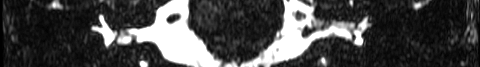
Coronal 3 T MRI through the temporal bones and posterior fossa of a male patient; standard radiological display.
Slice 41 of 85, thin-slice T2-weighted (0.3 mm spacing, numbered from anterior to posterior).
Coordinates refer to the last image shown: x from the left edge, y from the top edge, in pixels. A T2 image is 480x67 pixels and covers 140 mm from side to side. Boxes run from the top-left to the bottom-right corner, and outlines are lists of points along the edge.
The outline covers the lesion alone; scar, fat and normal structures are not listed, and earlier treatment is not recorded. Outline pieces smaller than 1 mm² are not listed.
On the patient's left side there is an acoustic neuroma (vestibular schwannoma): box {"left": 304, "top": 24, "right": 326, "bottom": 36}. On this slice it is 7.1 mm along its longest axis and 3.5 mm across.
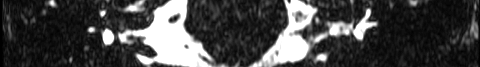
1.2 mm further back: slice 45/85.
The tumor on this image: outline [328,26], [324,23], [316,23], [316,22], [312,22], [311,24], [306,25], [306,27], [304,28], [304,32], [302,34], [303,41], [305,43], [310,42], [313,35], [318,34], [323,31], [327,31]. On this slice it is 8.5 mm along its longest axis and 4.8 mm across.
These levels pass through the front part of the tumor, which measures 14 mm from front to back in all.